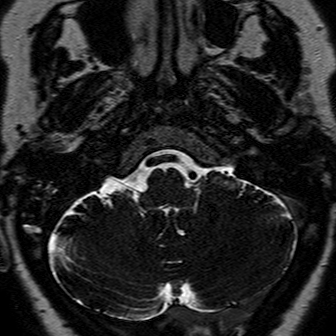
Axial MRI of the internal auditory canals at 1.5 T in a female patient, from routine clinical care. The patient's right is on the left of the image.
Slice 4 of 40, T2-weighted 3D DRIVE (0.7 mm spacing, numbered from below).
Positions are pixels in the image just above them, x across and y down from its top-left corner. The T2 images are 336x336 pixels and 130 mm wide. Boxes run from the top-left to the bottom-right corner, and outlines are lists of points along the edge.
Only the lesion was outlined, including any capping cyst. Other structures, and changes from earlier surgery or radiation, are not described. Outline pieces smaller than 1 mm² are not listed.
Acoustic neuroma (vestibular schwannoma) on the left, outline [208, 172], [207, 180], [210, 181], [213, 185], [221, 188], [224, 192], [227, 192], [230, 195], [238, 195], [240, 193], [240, 183], [233, 177], [227, 177], [221, 172], [217, 171]. On this slice it is 15 mm along its longest axis and 6.8 mm across. Its signal is lower than that of CSF on this sequence.
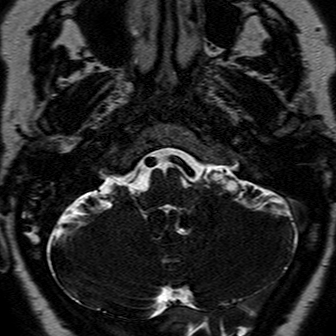
Slice 6 of 40.
The tumor on this image: outline [209, 172], [208, 175], [209, 182], [213, 183], [216, 187], [227, 192], [230, 198], [235, 198], [236, 196], [242, 193], [242, 186], [232, 176], [226, 176], [224, 173], [215, 170], [211, 170]. On this slice it is 15 mm along its longest axis and 7.5 mm across.
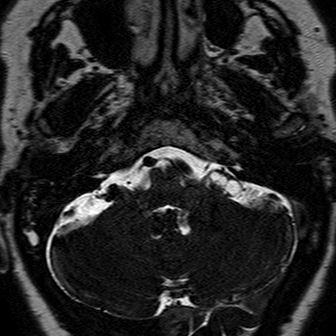
Slice 8 of 40.
The tumor on this image: outline [209, 172], [207, 178], [205, 179], [205, 188], [207, 190], [218, 195], [225, 195], [226, 197], [233, 197], [234, 199], [240, 199], [242, 195], [242, 184], [235, 177], [231, 176], [224, 170], [212, 170]. On this slice it is 16 mm along its longest axis and 11 mm across.
These levels pass through the lower part of a left acoustic neuroma (vestibular schwannoma) that spans 20 mm from bottom to top.